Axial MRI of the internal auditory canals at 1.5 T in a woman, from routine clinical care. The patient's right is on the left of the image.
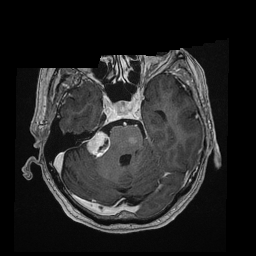
Contrast-enhanced T1-weighted image, slice 38/116 from the bottom; slice spacing 1.5 mm.
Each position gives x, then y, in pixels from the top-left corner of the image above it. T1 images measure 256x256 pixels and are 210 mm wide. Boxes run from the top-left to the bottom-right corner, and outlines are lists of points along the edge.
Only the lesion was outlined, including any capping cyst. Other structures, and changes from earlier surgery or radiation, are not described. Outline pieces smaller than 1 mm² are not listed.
There is a right-sided vestibular schwannoma (acoustic neuroma), box x1=87, y1=131, x2=111, y2=158. On this slice it is 23 mm along its longest axis and 19 mm across. It enhances unevenly, with darker areas inside.
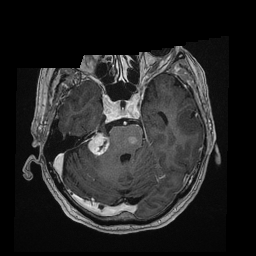
1.5 mm higher: slice 39/116.
The tumor on this image: box x1=88, y1=132, x2=110, y2=156. On this slice it is 20 mm along its longest axis and 18 mm across. Enhancement is heterogeneous, with some poorly enhancing parts.
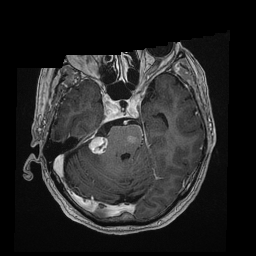
1.5 mm higher: slice 40/116.
The tumor on this image: box x1=89, y1=136, x2=108, y2=154. On this slice it is 18 mm along its longest axis and 15 mm across. It enhances unevenly, with darker areas inside.
These levels pass through the upper part of the tumor, which is 21 mm tall in all.